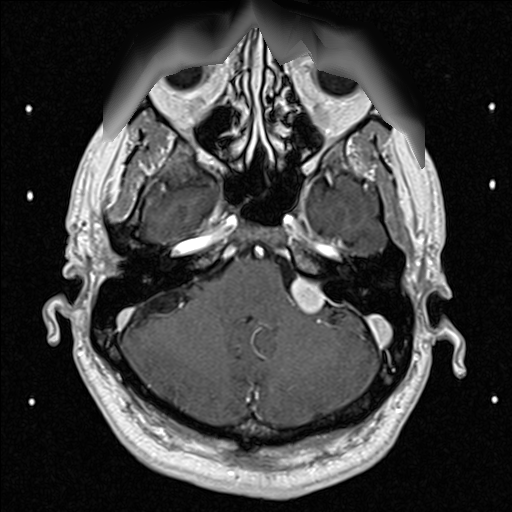
Axial MRI of the head at 1.5 T in a 64-year-old man, acquired for Gamma Knife radiosurgery planning. The patient's right is on the left of the image.
Slice 32 of 120, post-gadolinium T1-weighted (1.5 mm spacing, numbered from below).
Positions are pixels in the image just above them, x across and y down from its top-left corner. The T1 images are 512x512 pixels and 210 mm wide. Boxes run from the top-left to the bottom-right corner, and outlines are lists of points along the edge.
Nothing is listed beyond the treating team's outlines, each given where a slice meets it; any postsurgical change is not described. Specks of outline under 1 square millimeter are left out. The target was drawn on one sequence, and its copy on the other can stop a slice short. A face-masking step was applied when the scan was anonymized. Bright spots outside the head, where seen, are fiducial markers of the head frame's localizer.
On the patient's left side there is an acoustic neuroma (vestibular schwannoma): outline (320 309), (314 313), (308 313), (299 306), (291 291), (292 285), (297 278), (302 278), (309 283), (318 286), (324 294), (324 303). It measures 16 x 11 mm on this slice (longest diameter and the width at right angles to it). Enhancement is strong and mostly uniform.
Cochlea on the left, box {"x1": 337, "y1": 266, "x2": 349, "y2": 276}.
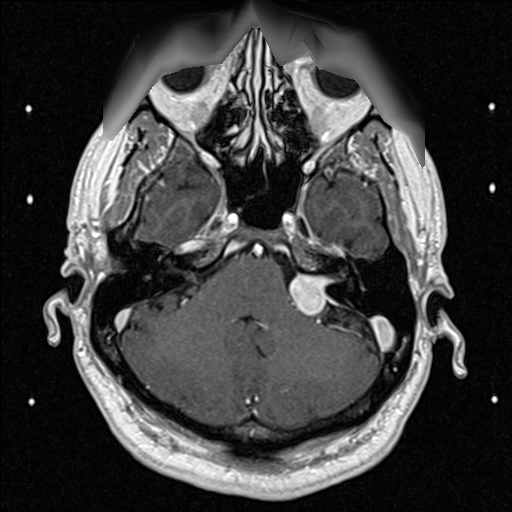
Slice 33 of 120, post-gadolinium T1-weighted.
Schwannoma, outline (297 277), (302 275), (323 277), (333 281), (324 287), (325 303), (322 310), (313 315), (308 315), (298 309), (290 290), (291 282). It measures 18 x 17 mm on this slice (longest diameter and the width at right angles to it).
Cochlea on the left, box {"x1": 338, "y1": 266, "x2": 350, "y2": 274}.
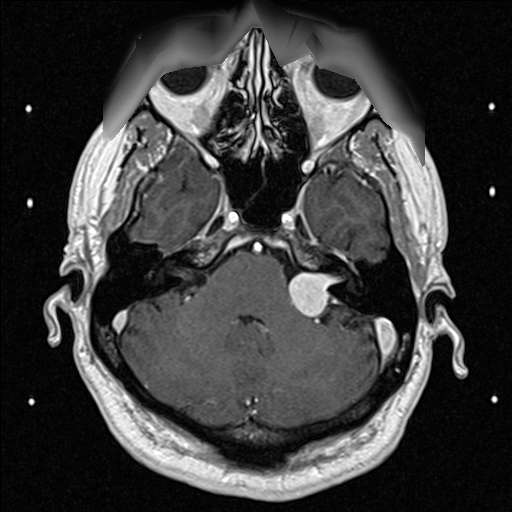
Slice 34 of 120, post-gadolinium T1-weighted.
Schwannoma, outline (290 295), (289 289), (291 282), (302 273), (323 274), (338 281), (329 286), (326 290), (327 304), (322 312), (316 316), (309 316), (302 313), (296 308). It measures 21 x 19 mm on this slice (longest diameter and the width at right angles to it). The lesion enhances fairly homogeneously.
Cochlea on the left, box {"x1": 340, "y1": 267, "x2": 349, "y2": 273}.
Largest axial size 21 x 19 mm, craniocaudal extent 16 mm, volume 2.5 cm³ (from the T1 outlines on all slices).
At their closest over all slices, the outlines of the tumor and the cochlea are 4.2 mm apart.